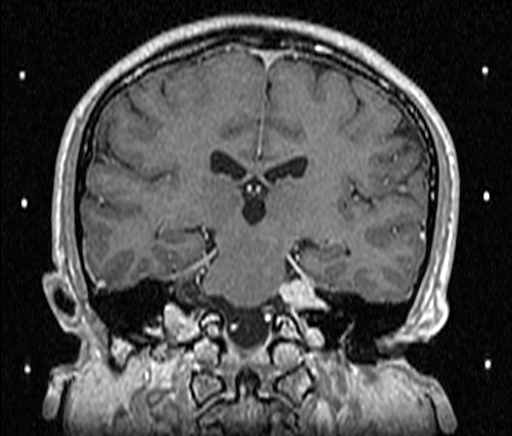
47-year-old man. Coronal views rebuilt from the axial 3D planning MRI (1.5 T), patient's right on the left.
Coronal view, contrast-enhanced T1-weighted 3D gradient-echo.
FINDINGS:
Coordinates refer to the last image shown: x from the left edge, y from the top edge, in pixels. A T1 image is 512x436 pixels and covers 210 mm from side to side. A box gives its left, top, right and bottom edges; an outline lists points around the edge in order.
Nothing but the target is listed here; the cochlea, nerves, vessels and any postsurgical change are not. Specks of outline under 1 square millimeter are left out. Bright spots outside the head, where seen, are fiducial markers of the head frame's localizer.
On the patient's left side there is a vestibular schwannoma: box {"left": 278, "top": 279, "right": 327, "bottom": 310}. It measures 20 mm from side to side and 13 mm from top to bottom in this plane. Enhancement is strong and mostly uniform.
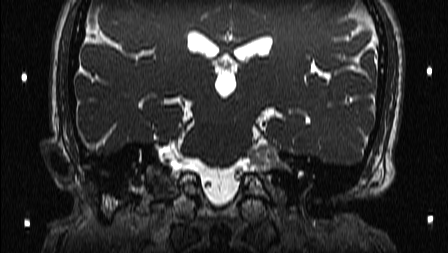
CISS, same coronal plane.
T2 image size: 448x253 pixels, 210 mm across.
The tumor on this image: box {"left": 247, "top": 144, "right": 289, "bottom": 170}. It measures 20 mm from side to side and 12 mm from top to bottom in this plane. Its signal is lower than that of CSF on this sequence.
Summary:
From the outlines on all axial T1 slices, the tumor spans 20 mm from side to side, 14 mm from front to back and 16 mm from bottom to top; its volume is 1.3 cm³.